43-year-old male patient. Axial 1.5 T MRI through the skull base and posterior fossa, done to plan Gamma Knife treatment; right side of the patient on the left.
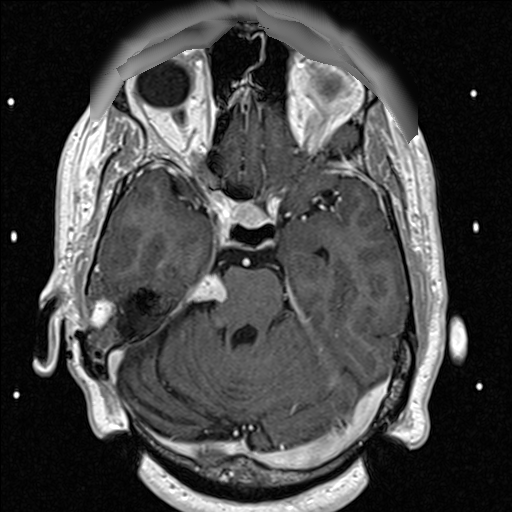
Slice 64 of 120, contrast-enhanced T1-weighted (1.5 mm spacing, numbered from below).
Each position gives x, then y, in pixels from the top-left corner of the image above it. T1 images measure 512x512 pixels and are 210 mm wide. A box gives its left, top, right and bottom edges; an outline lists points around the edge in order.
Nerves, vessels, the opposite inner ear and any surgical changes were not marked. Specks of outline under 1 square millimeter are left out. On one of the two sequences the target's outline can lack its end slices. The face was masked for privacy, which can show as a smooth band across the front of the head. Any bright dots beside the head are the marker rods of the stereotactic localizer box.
On the patient's right side there is an acoustic neuroma (vestibular schwannoma): outline (193 298), (195 287), (200 279), (207 275), (214 274), (217 275), (227 290), (227 299), (222 303), (215 300), (200 302), (194 300). On this slice it is 14 mm along its longest axis and 13 mm across. The lesion enhances fairly homogeneously.
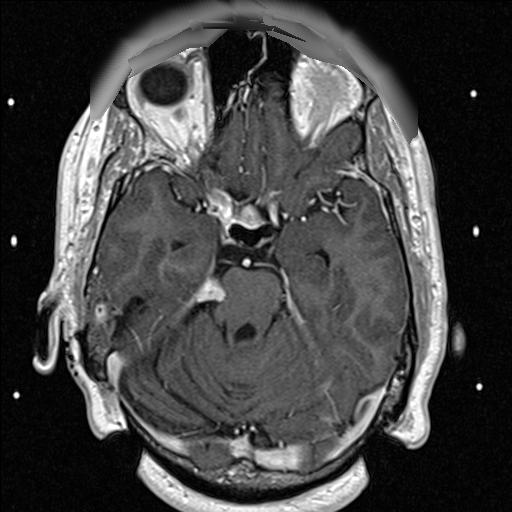
Contrast-enhanced T1-weighted, one slice higher (65/120).
The tumor on this image: outline (197 293), (204 283), (212 280), (219 285), (224 290), (226 294), (224 300), (221 302), (216 300), (203 302), (199 301). On this slice it is 12 mm along its longest axis and 8.9 mm across. Enhancement is strong and mostly uniform.
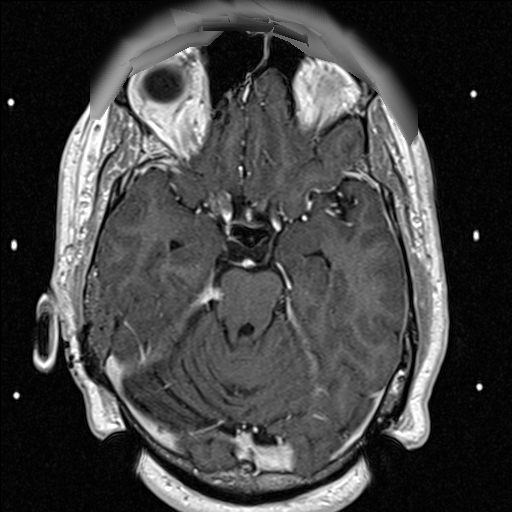
Contrast-enhanced T1-weighted, one slice higher (66/120).
The tumor on this image: outline (214 289), (216 294), (214 299), (208 301), (206 304), (202 304), (200 300), (205 288), (208 286). On this slice it is 7.7 mm along its longest axis and 5.7 mm across. The lesion enhances. This slice clips the upper edge of the tumor.
These levels pass through the upper part of the tumor, which is 24 mm tall in all.